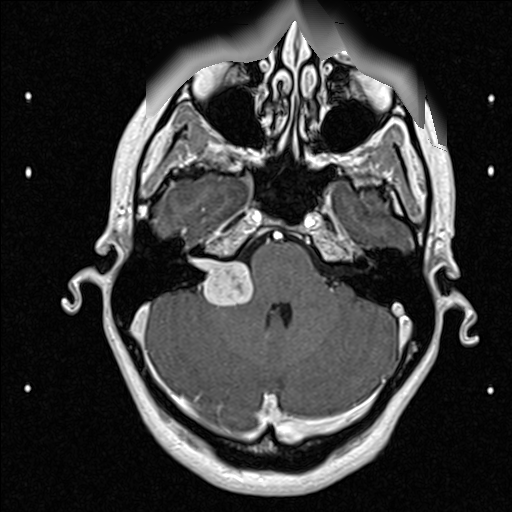
Axial MRI of the head at 1.5 T in a 45-year-old woman, acquired for Gamma Knife radiosurgery planning. The patient's right is on the left of the image.
Post-gadolinium T1-weighted image, slice 34/120 from the bottom; slice spacing 1.5 mm.
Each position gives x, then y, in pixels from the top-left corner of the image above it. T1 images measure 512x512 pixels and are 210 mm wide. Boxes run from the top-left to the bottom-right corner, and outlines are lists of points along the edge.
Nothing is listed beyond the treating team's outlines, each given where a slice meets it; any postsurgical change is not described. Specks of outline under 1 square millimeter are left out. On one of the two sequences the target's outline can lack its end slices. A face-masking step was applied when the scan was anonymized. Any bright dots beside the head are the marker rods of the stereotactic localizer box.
On the patient's right side there is an acoustic neuroma (vestibular schwannoma): box {"x1": 190, "y1": 258, "x2": 254, "y2": 306}. On this slice it is 30 mm along its longest axis and 21 mm across. The lesion enhances.
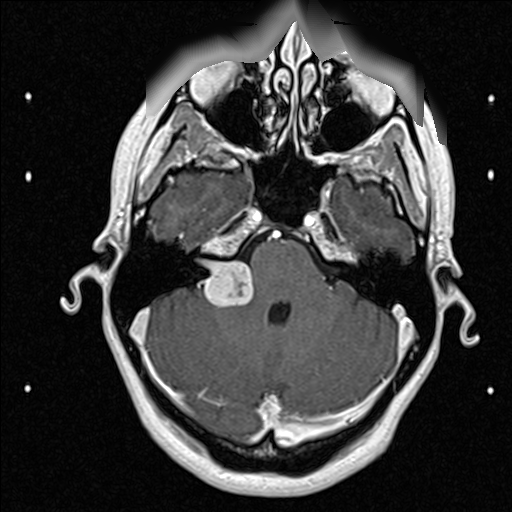
Slice 35 of 120, post-gadolinium T1-weighted.
The tumor on this image: box {"x1": 202, "y1": 260, "x2": 253, "y2": 307}. On this slice it is 26 mm along its longest axis and 22 mm across.
Right acoustic neuroma (vestibular schwannoma), 30 x 21 mm at its widest on T1, 20 mm craniocaudally; volume 3.8 cm³.